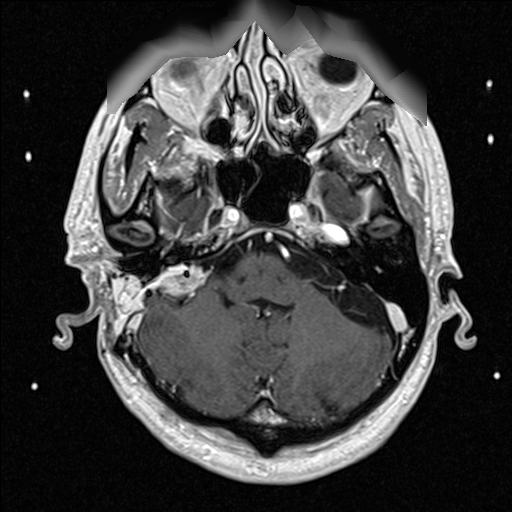
MRI through the posterior fossa, axial plane, 1.5 T. 57-year-old man; planning study for stereotactic radiosurgery. Anterior is up and the patient's left is on the viewer's right.
Slice 29 of 120, T1-weighted with contrast (1.5 mm spacing, numbered from below).
Findings:
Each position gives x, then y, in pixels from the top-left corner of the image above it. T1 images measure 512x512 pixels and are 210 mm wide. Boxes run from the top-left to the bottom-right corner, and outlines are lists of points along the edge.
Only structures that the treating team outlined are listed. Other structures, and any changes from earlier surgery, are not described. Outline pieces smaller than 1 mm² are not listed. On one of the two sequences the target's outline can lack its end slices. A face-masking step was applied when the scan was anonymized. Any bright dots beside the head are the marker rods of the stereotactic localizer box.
On the patient's right side there is a vestibular schwannoma: box left=160, top=265, right=207, bottom=296. It measures 20 x 10 mm on this slice (longest diameter and the width at right angles to it). It enhances and is brighter than brain.
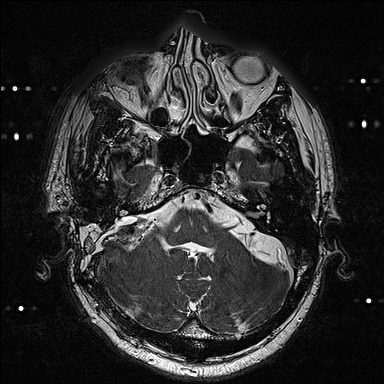
The matching thin-slice T2-weighted TSE slice (20 of 40).
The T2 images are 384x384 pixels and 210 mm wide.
Tumor: box left=116, top=217, right=150, bottom=241. It measures 20 x 10 mm on this slice (longest diameter and the width at right angles to it).
Summary:
This level passes through the middle part of the tumor, which is 10 mm tall in all.